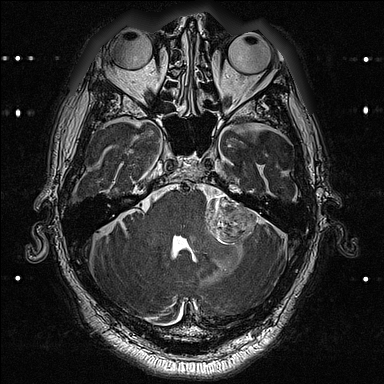
Stereotactic planning MRI (1.5 T), axial, 84-year-old man. Standard radiological display.
High-resolution T2-weighted, slice 23 of 40 (counted upward, 1.5 mm apart).
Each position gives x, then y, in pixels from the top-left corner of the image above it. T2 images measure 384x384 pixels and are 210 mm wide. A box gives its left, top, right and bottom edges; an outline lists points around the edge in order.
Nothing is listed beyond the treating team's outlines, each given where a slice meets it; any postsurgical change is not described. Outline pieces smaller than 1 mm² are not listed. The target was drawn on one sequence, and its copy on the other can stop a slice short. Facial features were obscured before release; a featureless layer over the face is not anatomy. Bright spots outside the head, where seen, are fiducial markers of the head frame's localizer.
There is a left-sided acoustic neuroma (vestibular schwannoma), box x1=204, y1=196, x2=256, y2=243. It measures 29 x 24 mm on this slice (longest diameter and the width at right angles to it).
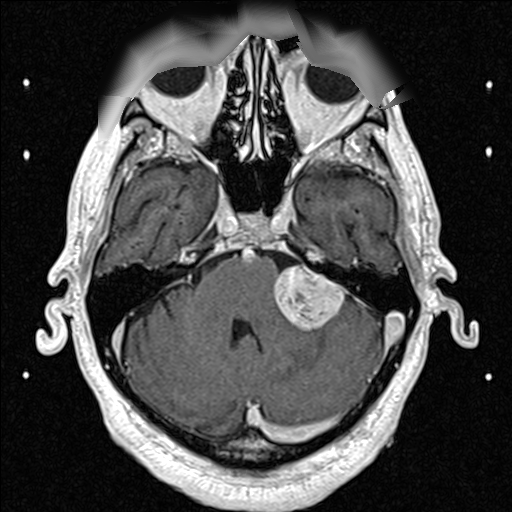
Nearly the same level, post-gadolinium T1-weighted, slice 37/120.
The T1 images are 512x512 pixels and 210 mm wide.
Tumor: box x1=273, y1=267, x2=344, y2=330. It measures 29 x 25 mm on this slice (longest diameter and the width at right angles to it). It enhances and is brighter than brain.
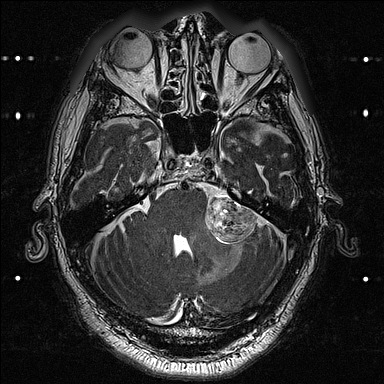
Next slice up, high-resolution T2-weighted (24 of 40).
Tumor: box x1=205, y1=196, x2=256, y2=243. It measures 29 x 23 mm on this slice (longest diameter and the width at right angles to it).
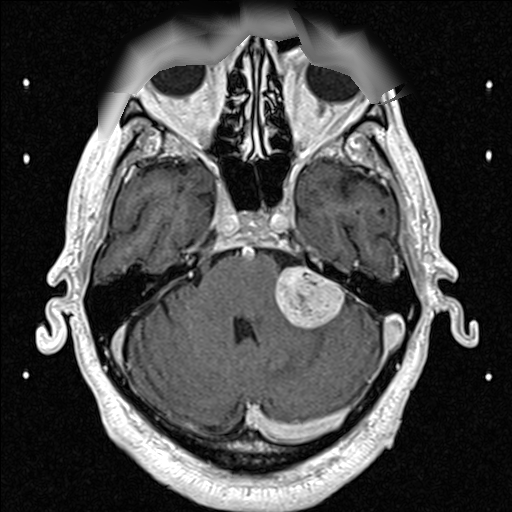
Nearly the same level, post-gadolinium T1-weighted, slice 38/120.
Tumor: box x1=274, y1=266, x2=344, y2=329. It measures 29 x 24 mm on this slice (longest diameter and the width at right angles to it).
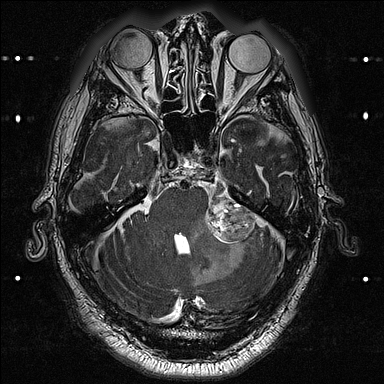
Next slice up, high-resolution T2-weighted (25 of 40).
Tumor: box x1=205, y1=197, x2=255, y2=242. It measures 28 x 23 mm on this slice (longest diameter and the width at right angles to it).
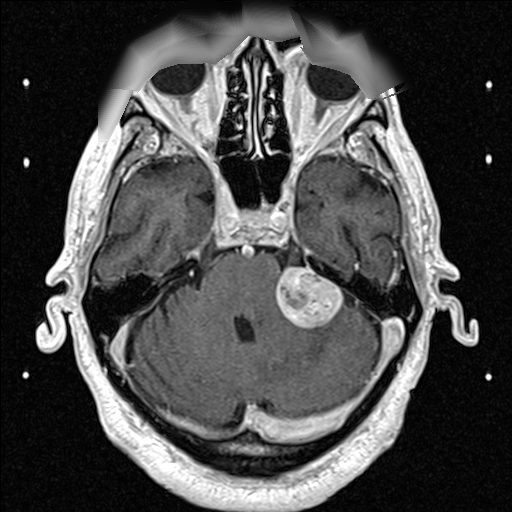
Nearly the same level, post-gadolinium T1-weighted, slice 39/120.
Tumor: box x1=275, y1=267, x2=343, y2=328. It measures 28 x 24 mm on this slice (longest diameter and the width at right angles to it).
These levels pass through the middle part of a left acoustic neuroma (vestibular schwannoma) that spans 30 mm from bottom to top.